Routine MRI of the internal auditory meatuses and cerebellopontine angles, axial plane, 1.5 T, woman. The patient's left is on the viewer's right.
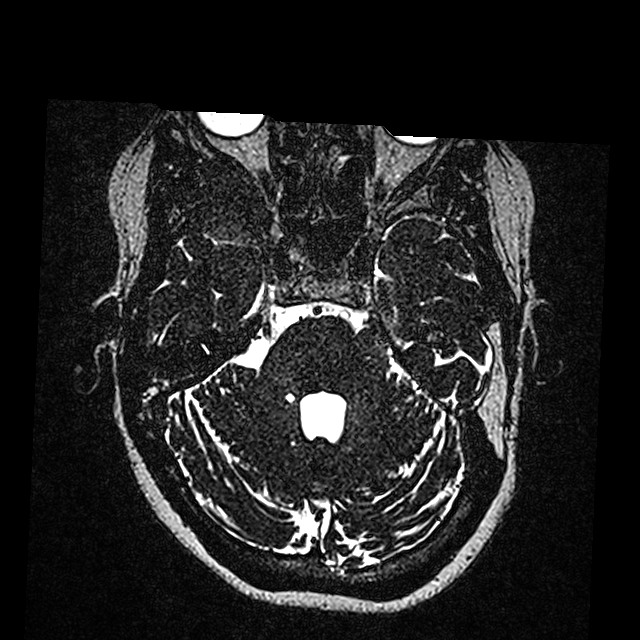
Heavily T2-weighted image, slice 47/72 from the bottom; slice spacing 0.6 mm.
Findings:
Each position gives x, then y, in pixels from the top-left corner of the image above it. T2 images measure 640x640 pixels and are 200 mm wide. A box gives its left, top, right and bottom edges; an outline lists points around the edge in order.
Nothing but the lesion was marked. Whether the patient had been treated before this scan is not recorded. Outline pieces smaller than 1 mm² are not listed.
There is a left-sided vestibular schwannoma, box {"left": 356, "top": 329, "right": 388, "bottom": 366}. On this slice it is 14 mm along its longest axis and 8.5 mm across. Its signal is lower than that of CSF on this sequence.
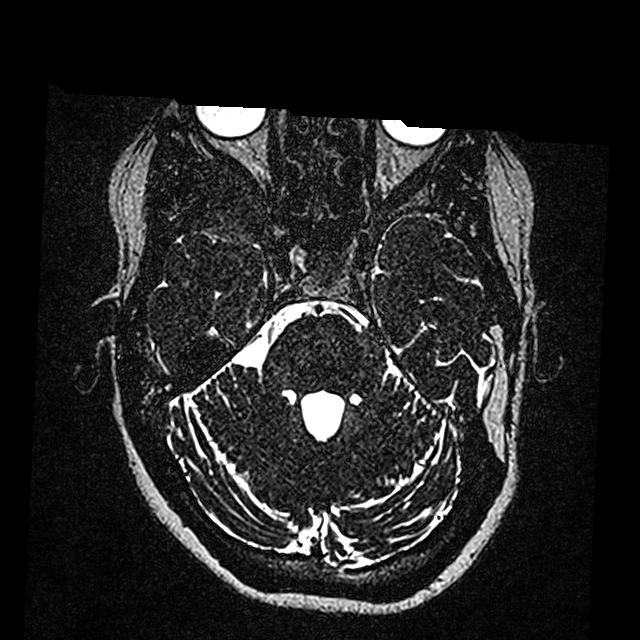
Slice 49 of 72.
Tumor: box {"left": 358, "top": 328, "right": 384, "bottom": 361}. On this slice it is 12 mm along its longest axis and 7.5 mm across.
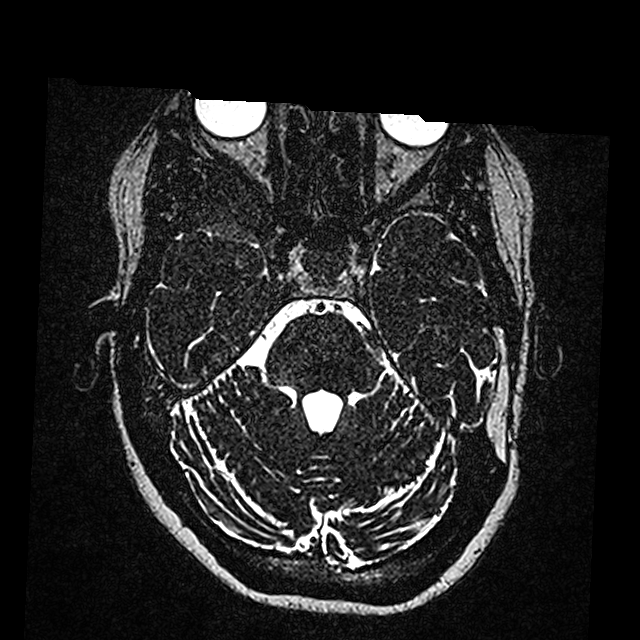
Slice 51 of 72.
Tumor: box {"left": 365, "top": 333, "right": 379, "bottom": 350}. On this slice it is 6 mm along its longest axis and 3.3 mm across.
Impression:
These levels pass through the upper part of the tumor, which is 19 mm tall in all.